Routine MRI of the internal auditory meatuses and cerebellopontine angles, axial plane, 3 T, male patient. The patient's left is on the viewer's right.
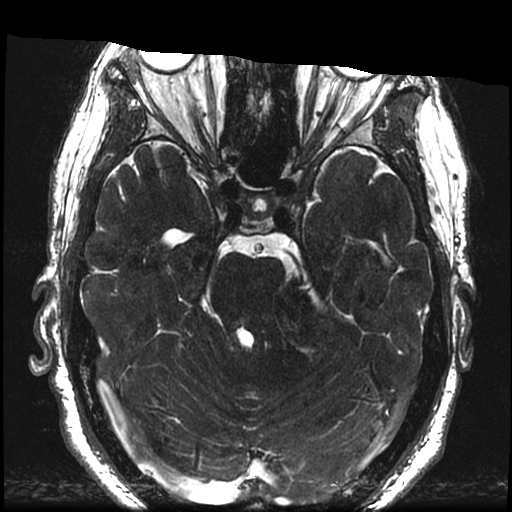
FIESTA, slice 61 of 72 (counted upward, 0.5 mm apart).
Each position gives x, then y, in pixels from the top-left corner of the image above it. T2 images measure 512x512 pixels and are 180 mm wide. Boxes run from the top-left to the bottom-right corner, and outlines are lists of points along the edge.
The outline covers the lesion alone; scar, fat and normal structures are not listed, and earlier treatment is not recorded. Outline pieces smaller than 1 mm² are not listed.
Left acoustic neuroma (vestibular schwannoma): outline (287,282), (276,295), (277,325), (281,335), (291,343), (311,346), (319,342), (325,334), (324,318), (316,311), (313,300), (307,292), (300,288), (299,282). Longest in-plane diameter 24 mm, perpendicular width 16 mm. It is darker than the cerebrospinal fluid.
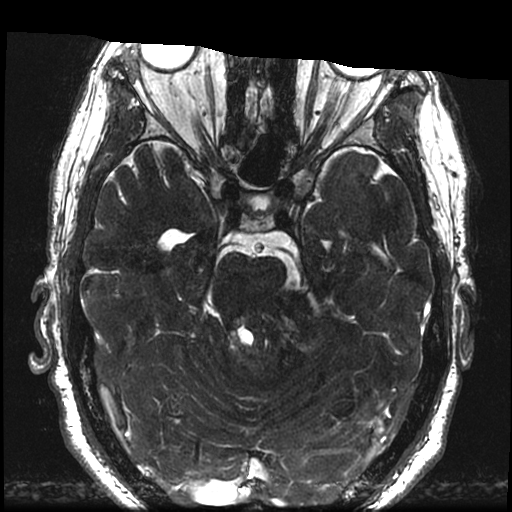
1 mm higher: slice 63/72.
The tumor on this image: outline (288,291), (283,295), (281,300), (281,306), (284,313), (290,318), (294,324), (296,332), (301,338), (306,340), (313,339), (316,333), (316,317), (311,304), (306,297), (305,291). Longest in-plane diameter 19 mm, perpendicular width 10 mm. Compared with the bright fluid it appears gray.
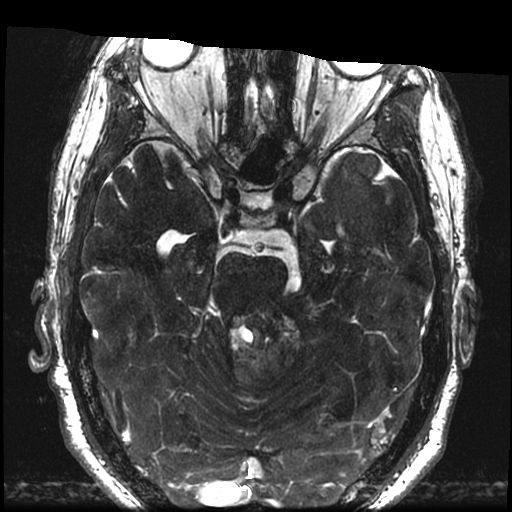
1 mm higher: slice 65/72.
The tumor on this image: outline (292,295), (286,301), (287,312), (299,329), (306,329), (308,324), (311,322), (311,308), (306,304), (305,301), (301,299), (299,295). Longest in-plane diameter 13 mm, perpendicular width 8.3 mm. Its signal is lower than that of CSF on this sequence.
These levels pass through the upper part of the tumor, which is 28 mm tall in all.